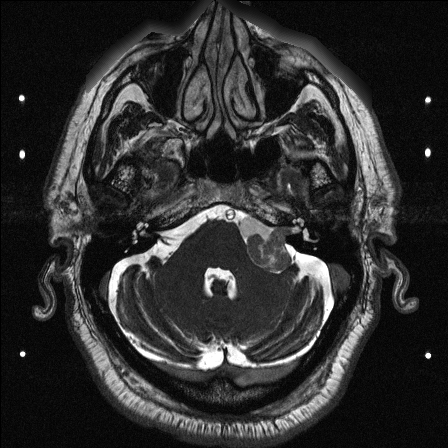
Axial MRI of the head at 1.5 T in a 69-year-old man, acquired for Gamma Knife radiosurgery planning. The patient's right is on the left of the image.
Heavily T2-weighted 3D CISS, slice 26 of 80 (counted upward, 1.5 mm apart).
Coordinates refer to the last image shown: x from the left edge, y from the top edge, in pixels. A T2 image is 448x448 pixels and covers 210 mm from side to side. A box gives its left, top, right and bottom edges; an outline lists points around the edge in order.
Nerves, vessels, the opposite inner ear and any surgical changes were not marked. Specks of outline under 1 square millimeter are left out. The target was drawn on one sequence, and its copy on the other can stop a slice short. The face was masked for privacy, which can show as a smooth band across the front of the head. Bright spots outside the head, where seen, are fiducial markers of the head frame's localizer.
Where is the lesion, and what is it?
Vestibular schwannoma on the left, outline (x=292, y=229), (x=291, y=232), (x=284, y=237), (x=291, y=260), (x=288, y=267), (x=276, y=271), (x=265, y=269), (x=256, y=263), (x=248, y=249), (x=250, y=237), (x=256, y=234), (x=259, y=234), (x=267, y=241), (x=273, y=232), (x=280, y=227), (x=288, y=227). It measures 23 x 22 mm on this slice (longest diameter and the width at right angles to it). Compared with the bright fluid it appears gray.
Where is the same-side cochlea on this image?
The left cochlea: box x1=292, y1=217, x2=305, y2=228.
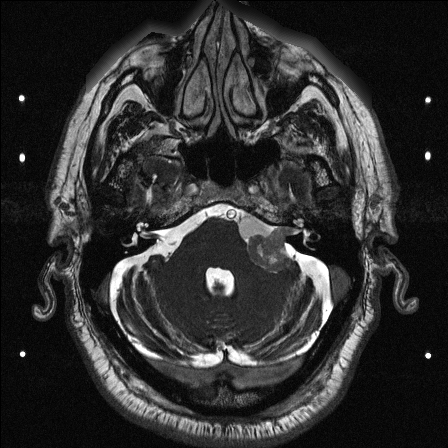
Next slice up, heavily T2-weighted 3D CISS (27 of 80).
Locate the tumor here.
The tumor on this image: outline (x=290, y=264), (x=279, y=271), (x=267, y=271), (x=254, y=263), (x=247, y=250), (x=251, y=237), (x=256, y=235), (x=266, y=237), (x=272, y=232), (x=275, y=227), (x=278, y=227), (x=292, y=229), (x=293, y=234), (x=287, y=236), (x=284, y=240). It measures 24 x 21 mm on this slice (longest diameter and the width at right angles to it).
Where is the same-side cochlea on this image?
The left cochlea: box x1=293, y1=218, x2=304, y2=228.
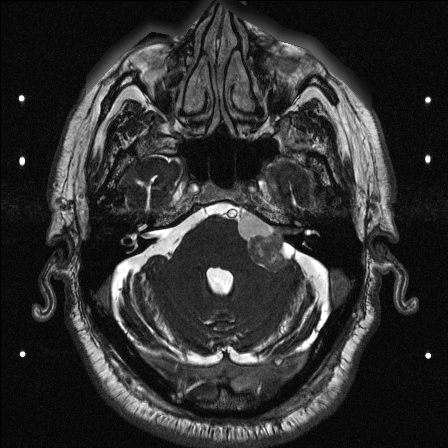
Next slice up, heavily T2-weighted 3D CISS (28 of 80).
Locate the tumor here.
The tumor on this image: outline (x=285, y=265), (x=278, y=270), (x=265, y=269), (x=252, y=259), (x=249, y=254), (x=248, y=243), (x=252, y=237), (x=256, y=236), (x=270, y=235), (x=275, y=228), (x=281, y=232), (x=283, y=239), (x=284, y=254), (x=287, y=261). It measures 21 x 19 mm on this slice (longest diameter and the width at right angles to it).
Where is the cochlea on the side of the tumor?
The left cochlea: box x1=294, y1=221, x2=302, y2=227.
These levels pass through the middle part of a left vestibular schwannoma that spans 18 mm from bottom to top.
At their closest over all slices, the outlines of the tumor and the cochlea are 2.3 mm apart.